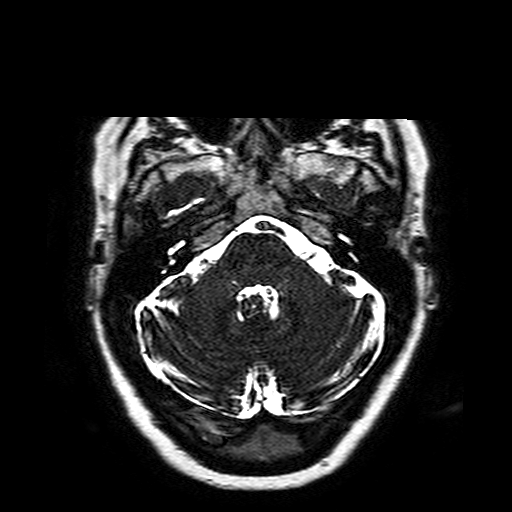
Axial MRI of the internal auditory canals at 1.5 T in a female patient, from routine clinical care. The patient's right is on the left of the image.
T2-weighted 3D DRIVE, slice 27 of 60 (counted upward, 0.6 mm apart).
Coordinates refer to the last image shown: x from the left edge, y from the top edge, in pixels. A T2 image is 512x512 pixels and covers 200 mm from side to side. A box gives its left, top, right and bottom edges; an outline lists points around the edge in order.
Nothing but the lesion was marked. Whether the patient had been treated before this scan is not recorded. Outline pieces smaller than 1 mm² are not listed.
Right acoustic neuroma (vestibular schwannoma): box [201, 258, 209, 265]. On this slice it is 3.6 mm along its longest axis and 3 mm across. The tumor's outline begins on this slice and continues upward.
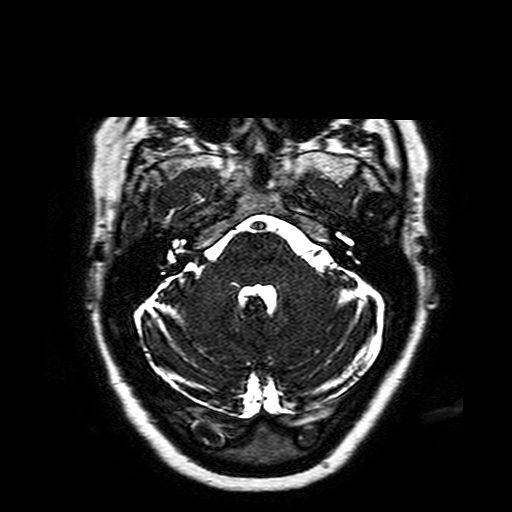
Slice 29 of 60, 1.2 mm higher.
Tumor: box [197, 253, 207, 267]. On this slice it is 5.7 mm along its longest axis and 4.2 mm across.
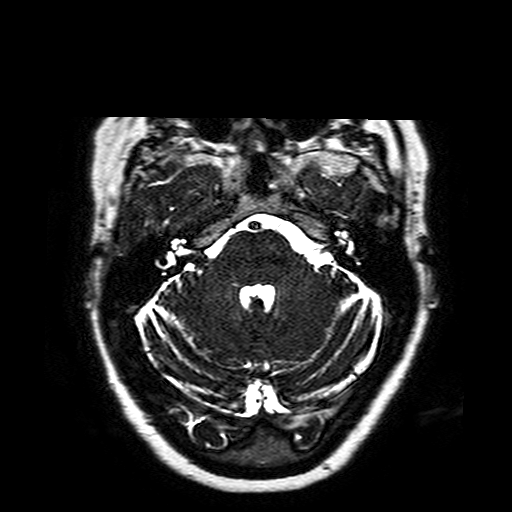
Slice 31 of 60, 1.2 mm higher.
Tumor: box [184, 253, 207, 269]. On this slice it is 9.1 mm along its longest axis and 6.4 mm across. It is darker than the cerebrospinal fluid.
These levels pass through the lower part of the tumor, which is 9.6 mm tall in all.